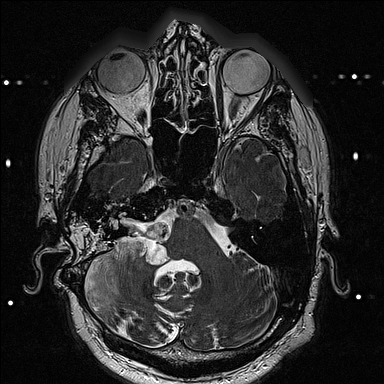
MRI through the posterior fossa, axial plane, 1.5 T. 43-year-old man; planning study for stereotactic radiosurgery. Anterior is up and the patient's left is on the viewer's right.
High-resolution T2-weighted image, slice 21/40 from the bottom; slice spacing 1.5 mm.
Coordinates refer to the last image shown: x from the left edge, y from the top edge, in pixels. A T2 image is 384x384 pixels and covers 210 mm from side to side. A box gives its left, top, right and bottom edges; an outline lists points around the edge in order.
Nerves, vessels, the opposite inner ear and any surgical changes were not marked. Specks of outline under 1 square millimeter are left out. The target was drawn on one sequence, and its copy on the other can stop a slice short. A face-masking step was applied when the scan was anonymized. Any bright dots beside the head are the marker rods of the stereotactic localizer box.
There is a right-sided vestibular schwannoma, box x1=138, y1=221, x2=171, y2=243. Longest in-plane diameter 18 mm, perpendicular width 12 mm.
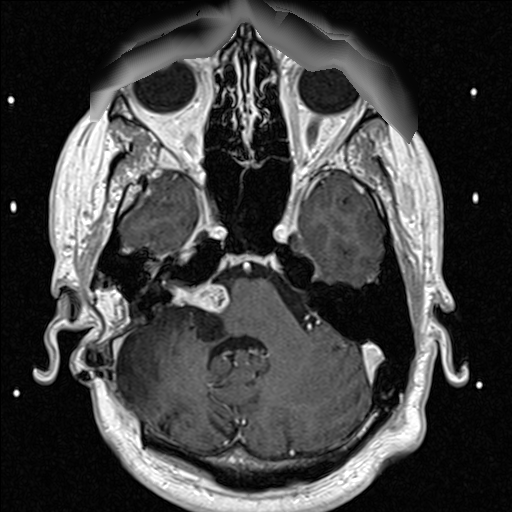
T1-weighted with contrast image at about the same level (slice 57 of 120).
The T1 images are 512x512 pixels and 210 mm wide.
Schwannoma, box x1=186, y1=284, x2=230, y2=313. Longest in-plane diameter 18 mm, perpendicular width 12 mm. It enhances and is brighter than brain.
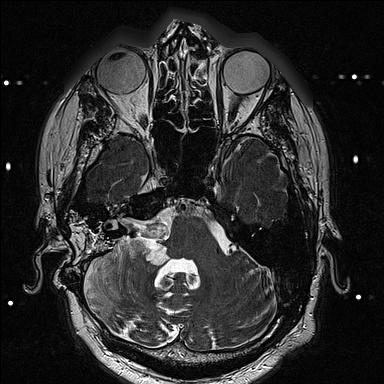
High-resolution T2-weighted, one slice higher (22/40).
Schwannoma, box x1=139, y1=219, x2=170, y2=241. Longest in-plane diameter 17 mm, perpendicular width 12 mm.
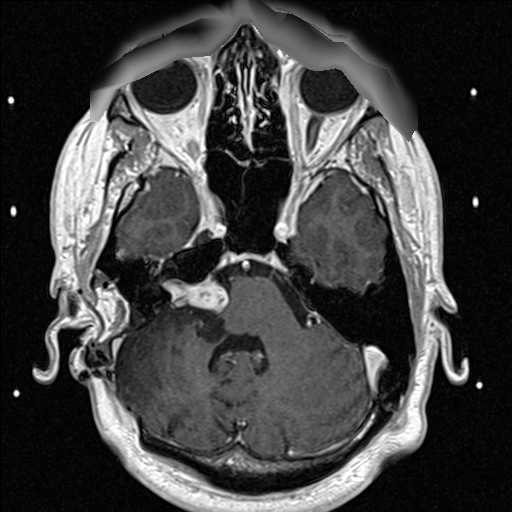
T1-weighted with contrast image at about the same level (slice 58 of 120).
Schwannoma, box x1=188, y1=281, x2=229, y2=311. Longest in-plane diameter 17 mm, perpendicular width 12 mm.
These levels pass through the middle part of a right vestibular schwannoma that spans 24 mm from bottom to top.